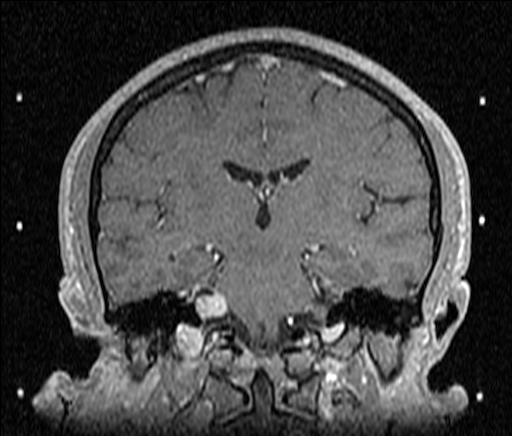
Stereotactic planning MRI (1.5 T), 52-year-old male patient, reformatted in the coronal plane from axial slices. Superior is up; the patient's left is on the viewer's right.
Contrast-enhanced T1-weighted 3D gradient-echo, coronal plane.
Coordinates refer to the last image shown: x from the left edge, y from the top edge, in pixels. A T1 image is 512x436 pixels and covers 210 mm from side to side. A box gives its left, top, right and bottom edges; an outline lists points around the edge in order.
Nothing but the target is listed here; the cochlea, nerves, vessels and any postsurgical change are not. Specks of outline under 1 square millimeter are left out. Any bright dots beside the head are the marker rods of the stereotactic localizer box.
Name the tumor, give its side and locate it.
There is a right-sided acoustic neuroma (vestibular schwannoma), box x1=196, y1=295, x2=228, y2=317. It measures 13 mm from side to side and 9 mm from top to bottom in this plane. Enhancement is strong and mostly uniform.
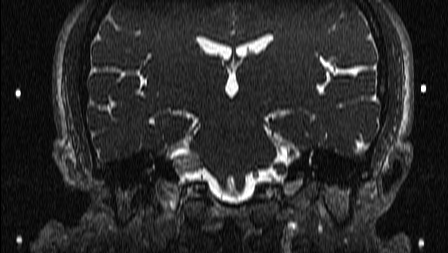
Thin-slice T2-weighted CISS, same coronal plane.
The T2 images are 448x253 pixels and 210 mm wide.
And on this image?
Schwannoma, box x1=173, y1=154, x2=201, y2=173. It measures 13 mm from side to side and 8.9 mm from top to bottom in this plane. It is darker than the cerebrospinal fluid.
Overall extent on T1: 19 mm transverse, 12 mm anteroposterior, 9 mm craniocaudal. Volume 0.82 cm³.